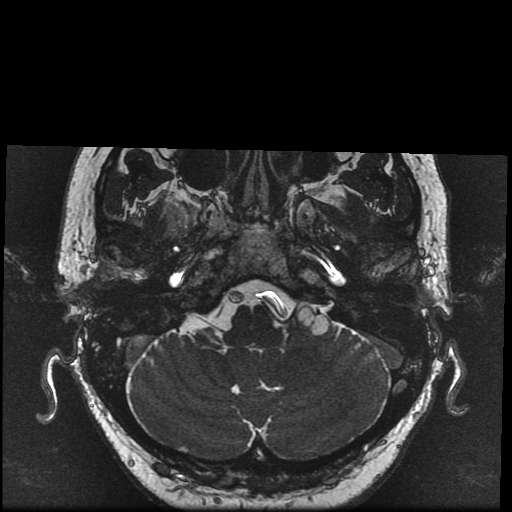
Axial 1.5 T MRI through the temporal bones and posterior fossa of a woman; standard radiological display.
Slice 13 of 64, FIESTA (0.5 mm spacing, numbered from below).
Findings:
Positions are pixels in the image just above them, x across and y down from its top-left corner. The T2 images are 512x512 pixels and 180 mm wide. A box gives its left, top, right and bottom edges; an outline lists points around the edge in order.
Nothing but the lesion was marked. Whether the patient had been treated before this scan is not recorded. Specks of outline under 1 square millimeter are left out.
There is a left-sided acoustic neuroma (vestibular schwannoma), box {"left": 296, "top": 307, "right": 329, "bottom": 336}. It measures 14 x 8.8 mm on this slice (longest diameter and the width at right angles to it). It is darker than the cerebrospinal fluid.
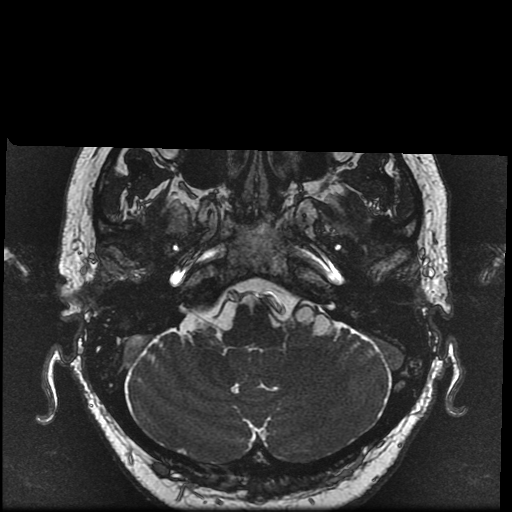
1 mm higher: slice 15/64.
Tumor: box {"left": 293, "top": 306, "right": 334, "bottom": 337}. It measures 16 x 9.4 mm on this slice (longest diameter and the width at right angles to it). It is darker than the cerebrospinal fluid.
IMPRESSION:
These levels pass through the lower part of the tumor, which is 23 mm tall in all.